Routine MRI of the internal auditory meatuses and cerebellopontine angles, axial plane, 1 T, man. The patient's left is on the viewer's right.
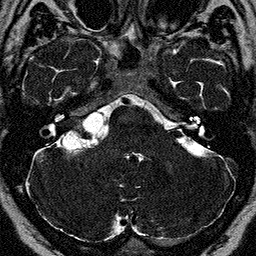
Thin-slice T2-weighted, slice 17 of 40 (counted upward, 0.8 mm apart).
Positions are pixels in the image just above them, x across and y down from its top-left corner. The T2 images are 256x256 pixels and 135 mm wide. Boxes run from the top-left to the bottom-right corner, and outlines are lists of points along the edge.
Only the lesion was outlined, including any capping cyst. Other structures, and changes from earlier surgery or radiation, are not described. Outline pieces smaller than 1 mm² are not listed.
There is a right-sided vestibular schwannoma, box {"left": 60, "top": 110, "right": 110, "bottom": 149}. On this slice it is 29 mm along its longest axis and 22 mm across.
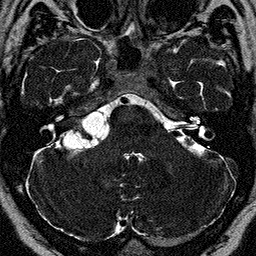
Slice 18 of 40.
Tumor: box {"left": 59, "top": 111, "right": 111, "bottom": 151}. On this slice it is 30 mm along its longest axis and 22 mm across.
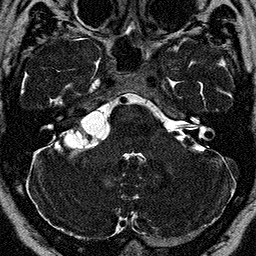
Slice 19 of 40.
Tumor: box {"left": 61, "top": 111, "right": 111, "bottom": 152}. On this slice it is 28 mm along its longest axis and 22 mm across.
These levels pass through the middle part of a right vestibular schwannoma that spans 28 mm from bottom to top.